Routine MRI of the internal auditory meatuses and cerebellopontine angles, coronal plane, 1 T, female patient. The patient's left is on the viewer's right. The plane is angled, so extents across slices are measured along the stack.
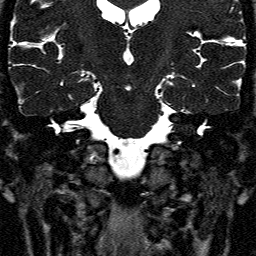
T2-weighted, slice 14 of 30 (counted from the front, 0.8 mm apart).
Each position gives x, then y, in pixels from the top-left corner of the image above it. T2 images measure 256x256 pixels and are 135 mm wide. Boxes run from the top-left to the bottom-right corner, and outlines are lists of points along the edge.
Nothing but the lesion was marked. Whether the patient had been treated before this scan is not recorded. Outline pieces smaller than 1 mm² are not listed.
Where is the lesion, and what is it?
Left acoustic neuroma (vestibular schwannoma): outline (173 124), (173 129), (172 130), (174 130), (175 133), (181 133), (182 135), (185 135), (185 136), (193 136), (193 134), (195 134), (195 128), (193 125). It measures 13 x 7.7 mm on this slice (longest diameter and the width at right angles to it). Compared with the bright fluid it appears gray.
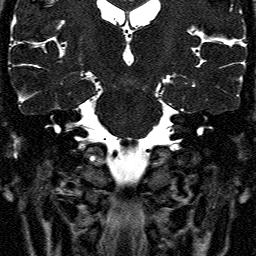
Slice 16 of 30.
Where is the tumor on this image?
The tumor on this image: outline (172 126), (173 130), (175 130), (175 133), (185 133), (185 132), (190 132), (190 130), (191 130), (188 127), (184 127), (182 125), (174 124). It measures 10 x 4.8 mm on this slice (longest diameter and the width at right angles to it). It is darker than the cerebrospinal fluid.
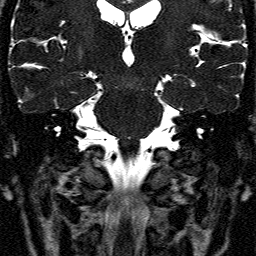
Slice 18 of 30.
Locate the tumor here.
The tumor on this image: box {"x1": 175, "y1": 126, "x2": 185, "y2": 132}. It measures 5.4 x 3.8 mm on this slice (longest diameter and the width at right angles to it).
The tumor is at its largest in this plane on slice 14: 13 x 7.7 mm. Over all slices it spans 8.2 mm from front to back, with a volume of 0.26 cm³.